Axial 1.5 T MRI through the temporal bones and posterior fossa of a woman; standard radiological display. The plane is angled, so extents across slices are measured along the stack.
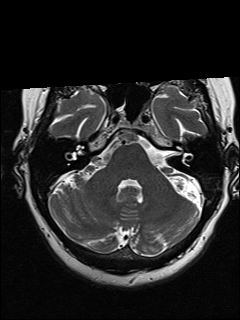
Slice 7 of 15, T2-weighted (2.2 mm spacing, numbered from below).
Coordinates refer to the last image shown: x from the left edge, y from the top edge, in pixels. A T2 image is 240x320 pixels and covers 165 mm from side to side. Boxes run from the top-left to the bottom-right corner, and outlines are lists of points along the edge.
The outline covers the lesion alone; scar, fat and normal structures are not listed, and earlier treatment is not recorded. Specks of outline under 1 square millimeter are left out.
There is a right-sided vestibular schwannoma, box (x1=92 y1=156 x2=97 y2=162). It measures 5.2 x 3.4 mm on this slice (longest diameter and the width at right angles to it). The tumor's outline begins on this slice and continues upward.
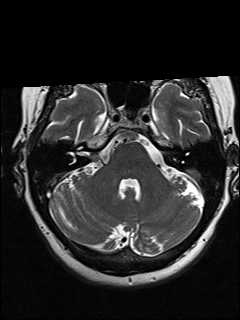
Slice 8 of 15, 2.2 mm higher.
Tumor: box (x1=90 y1=153 x2=100 y2=162). It measures 8.7 x 6.8 mm on this slice (longest diameter and the width at right angles to it). Compared with the bright fluid it appears gray. The tumor's outline ends on this slice.
Right vestibular schwannoma, 8.7 x 6.8 mm at its widest on T2, 4.4 mm craniocaudally; volume 0.10 cm³.